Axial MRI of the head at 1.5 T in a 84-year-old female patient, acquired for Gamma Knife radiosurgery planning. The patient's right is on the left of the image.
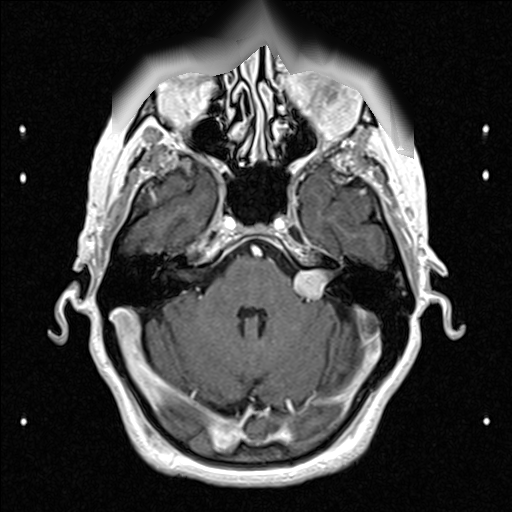
Contrast-enhanced T1-weighted, slice 34 of 120 (counted upward, 1.5 mm apart).
Findings:
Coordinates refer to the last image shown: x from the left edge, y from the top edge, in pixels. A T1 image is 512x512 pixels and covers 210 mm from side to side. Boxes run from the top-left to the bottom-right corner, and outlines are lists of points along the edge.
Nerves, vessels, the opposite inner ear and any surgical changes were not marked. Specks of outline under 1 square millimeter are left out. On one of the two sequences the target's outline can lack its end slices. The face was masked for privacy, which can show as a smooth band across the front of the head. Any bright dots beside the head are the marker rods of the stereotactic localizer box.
Left vestibular schwannoma (acoustic neuroma): outline [319,299], [302,296], [293,289], [295,278], [300,271], [314,269], [325,272], [328,278], [327,283]. On this slice it is 15 mm along its longest axis and 14 mm across. The lesion enhances fairly homogeneously.
Cochlea on the left, box {"left": 332, "top": 263, "right": 338, "bottom": 268}.
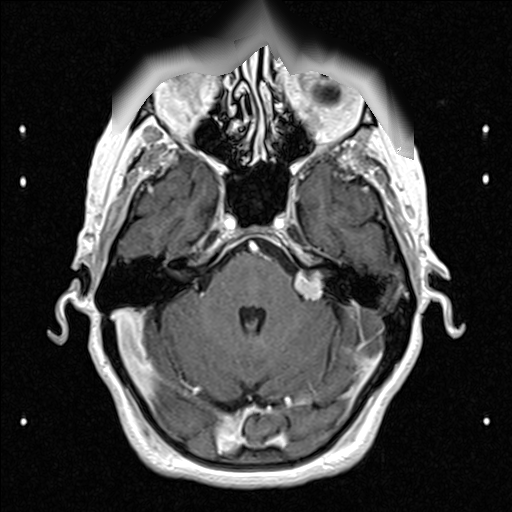
Next slice up, contrast-enhanced T1-weighted (35 of 120).
The tumor on this image: outline [301,270], [303,271], [307,277], [310,277], [315,272], [322,275], [322,288], [323,291], [319,300], [312,300], [300,293], [295,288], [294,285], [296,276]. On this slice it is 14 mm along its longest axis and 12 mm across. The lesion enhances.
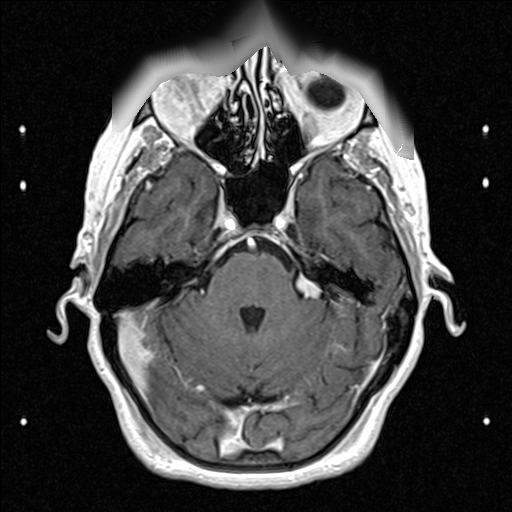
Next slice up, contrast-enhanced T1-weighted (36 of 120).
The tumor on this image: outline [299,277], [305,277], [315,283], [321,290], [317,299], [313,298], [298,289], [296,286], [297,281]. On this slice it is 12 mm along its longest axis and 7 mm across.
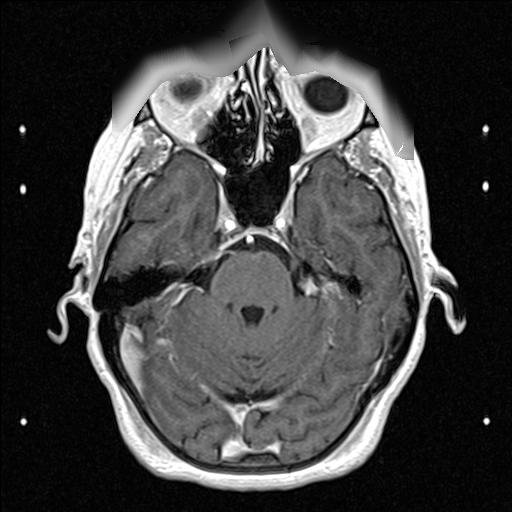
Next slice up, contrast-enhanced T1-weighted (37 of 120).
The tumor on this image: box {"left": 302, "top": 281, "right": 319, "bottom": 294}. On this slice it is 7 mm along its longest axis and 5 mm across. It is bright after contrast. The tumor's outline ends on this slice.
Impression:
These levels pass through the upper part of the tumor, which is 10 mm tall in all.
The shortest distance from the tumor to the cochlea, over all slices, is 3 mm.